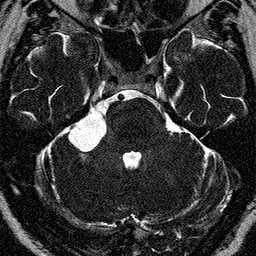
Routine clinical MRI of the inner ear region (axial, 1 T), male patient; right side of the patient on the left.
T2-weighted image, slice 27/40 from the bottom; slice spacing 0.8 mm.
FINDINGS:
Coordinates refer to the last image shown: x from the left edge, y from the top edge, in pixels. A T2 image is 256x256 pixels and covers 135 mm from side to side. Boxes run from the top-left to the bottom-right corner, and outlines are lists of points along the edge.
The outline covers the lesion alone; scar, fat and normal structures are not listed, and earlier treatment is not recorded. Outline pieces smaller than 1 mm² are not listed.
Right vestibular schwannoma (acoustic neuroma): outline [101, 111], [89, 113], [82, 117], [69, 129], [69, 142], [77, 150], [85, 153], [94, 150], [100, 141], [107, 136], [108, 119]. It measures 24 x 18 mm on this slice (longest diameter and the width at right angles to it).
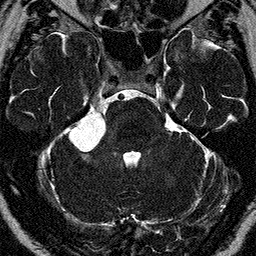
0.8 mm higher: slice 28/40.
The tumor on this image: outline [101, 111], [93, 110], [83, 116], [69, 134], [70, 142], [74, 144], [82, 153], [91, 152], [94, 150], [102, 137], [107, 133], [107, 123]. It measures 24 x 18 mm on this slice (longest diameter and the width at right angles to it).
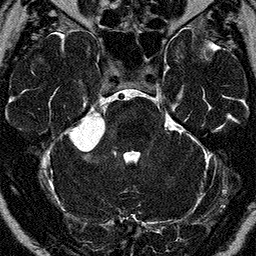
0.8 mm higher: slice 29/40.
The tumor on this image: outline [101, 113], [93, 111], [85, 116], [75, 127], [70, 130], [69, 139], [78, 150], [82, 152], [93, 151], [95, 145], [99, 143], [99, 141], [106, 134], [106, 123], [103, 120]. It measures 23 x 17 mm on this slice (longest diameter and the width at right angles to it).
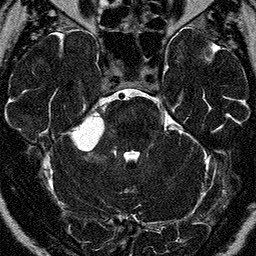
0.8 mm higher: slice 30/40.
The tumor on this image: outline [96, 112], [90, 114], [79, 126], [74, 127], [69, 132], [69, 137], [71, 138], [71, 141], [78, 150], [84, 152], [93, 151], [93, 149], [100, 141], [103, 132], [105, 131], [105, 121], [101, 115]. It measures 22 x 17 mm on this slice (longest diameter and the width at right angles to it).
Impression:
These levels pass through the upper part of a right vestibular schwannoma (acoustic neuroma) that spans 28 mm from bottom to top.